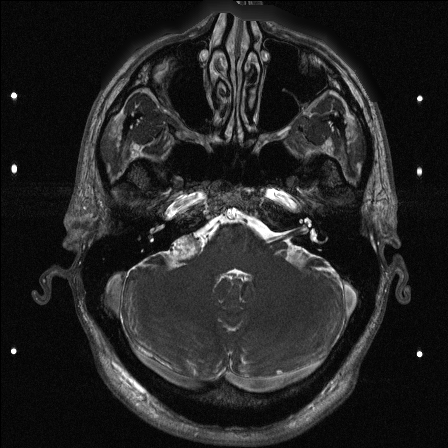
44-year-old male patient. Axial 1.5 T MRI through the skull base and posterior fossa, done to plan Gamma Knife treatment; right side of the patient on the left.
Thin-slice T2-weighted CISS image, slice 13/80 from the bottom; slice spacing 1.5 mm.
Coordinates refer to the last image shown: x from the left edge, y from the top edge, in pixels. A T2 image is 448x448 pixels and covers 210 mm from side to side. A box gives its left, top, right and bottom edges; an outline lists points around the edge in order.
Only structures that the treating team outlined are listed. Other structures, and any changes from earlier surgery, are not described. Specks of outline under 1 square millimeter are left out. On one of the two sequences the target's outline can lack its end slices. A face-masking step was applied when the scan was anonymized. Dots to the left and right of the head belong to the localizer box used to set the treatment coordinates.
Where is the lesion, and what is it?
Right acoustic neuroma (vestibular schwannoma): box [173, 235, 200, 260]. Longest in-plane diameter 13 mm, perpendicular width 11 mm.
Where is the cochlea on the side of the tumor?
The right cochlea: box [154, 224, 164, 232].
This level passes through the lower part of the tumor, which is 20 mm tall in all.
The shortest distance from the tumor to the cochlea, over all slices, is 3.7 mm.